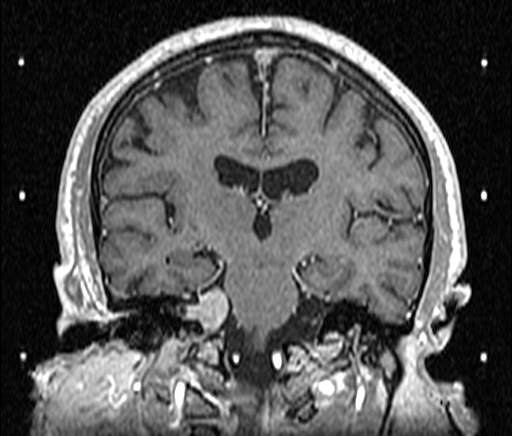
Coronal reformats of a 1.5 T MRI of the head in a 67-year-old man, acquired in the axial plane for Gamma Knife radiosurgery planning. The head is up and the patient's right is on the left of the image.
Post-gadolinium T1-weighted, coronal plane 1 of 3, front to back.
FINDINGS:
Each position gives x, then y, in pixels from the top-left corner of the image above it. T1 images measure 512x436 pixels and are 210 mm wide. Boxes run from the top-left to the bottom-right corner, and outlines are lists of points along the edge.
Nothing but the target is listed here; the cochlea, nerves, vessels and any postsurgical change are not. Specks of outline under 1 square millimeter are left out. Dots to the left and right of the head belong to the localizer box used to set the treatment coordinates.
Right vestibular schwannoma (acoustic neuroma): box x1=185, y1=290, x2=228, y2=331. Transverse 18 mm, craniocaudal 17 mm in this plane. The lesion enhances fairly homogeneously.
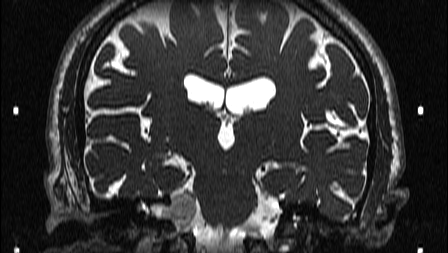
Heavily T2-weighted 3D CISS, same coronal plane.
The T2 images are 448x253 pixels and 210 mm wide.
The tumor on this image: box x1=159, y1=193, x2=196, y2=229. Transverse 17 mm, craniocaudal 17 mm in this plane. Its signal is lower than that of CSF on this sequence.
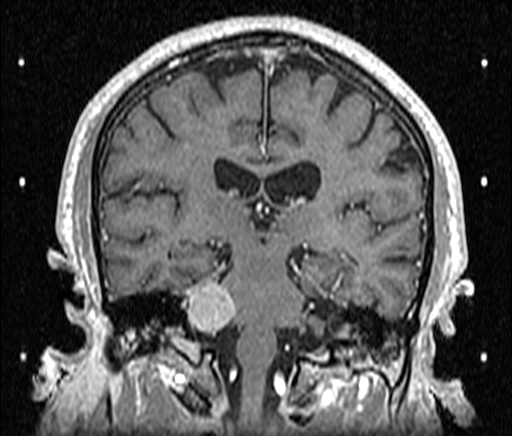
Post-gadolinium T1-weighted, coronal plane 2 of 3, front to back.
The tumor on this image: box x1=188, y1=280, x2=235, y2=334. Transverse 19 mm, craniocaudal 22 mm in this plane. Enhancement is strong and mostly uniform.
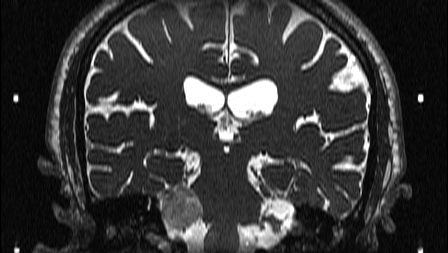
Heavily T2-weighted 3D CISS, same coronal plane.
The tumor on this image: box x1=161, y1=185, x2=202, y2=232. Transverse 19 mm, craniocaudal 22 mm in this plane. Compared with the bright fluid it appears gray.
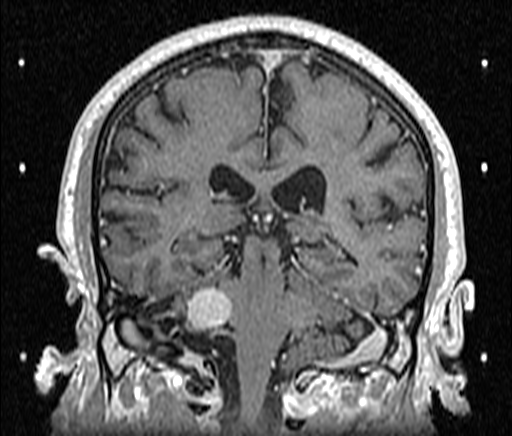
Post-gadolinium T1-weighted, coronal plane 3 of 3, front to back.
The tumor on this image: box x1=188, y1=288, x2=231, y2=328. Transverse 18 mm, craniocaudal 16 mm in this plane.
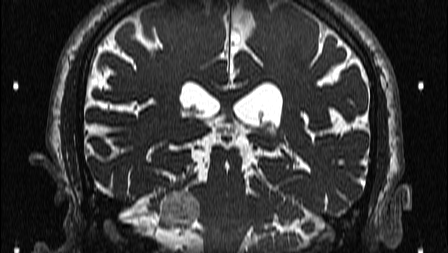
Heavily T2-weighted 3D CISS, same coronal plane.
The tumor on this image: box x1=161, y1=191, x2=199, y2=226. Transverse 18 mm, craniocaudal 16 mm in this plane.
Summary:
Overall extent on T1: 21 mm transverse, 24 mm anteroposterior, 22 mm craniocaudal. Volume 4.4 cm³.